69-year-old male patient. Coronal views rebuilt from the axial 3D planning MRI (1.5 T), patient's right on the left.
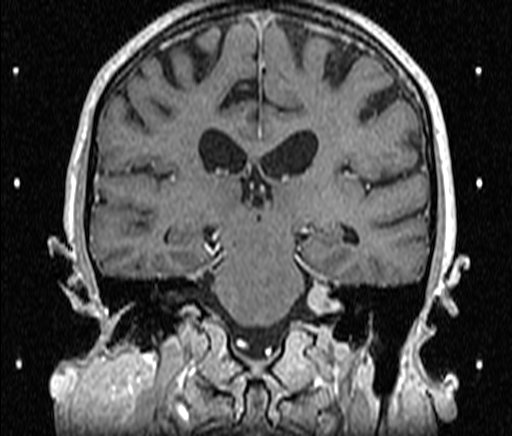
Contrast-enhanced T1-weighted, coronal plane 1 of 3, front to back.
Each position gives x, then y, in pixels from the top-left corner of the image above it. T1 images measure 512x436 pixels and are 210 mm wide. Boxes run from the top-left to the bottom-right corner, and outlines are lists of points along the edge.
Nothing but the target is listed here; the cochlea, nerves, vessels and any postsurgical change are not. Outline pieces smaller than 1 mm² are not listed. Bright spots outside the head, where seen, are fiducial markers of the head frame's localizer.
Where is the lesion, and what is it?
Vestibular schwannoma on the left, box {"x1": 308, "y1": 285, "x2": 340, "y2": 314}. It measures 13 mm from side to side and 12 mm from top to bottom in this plane. It is bright after contrast.
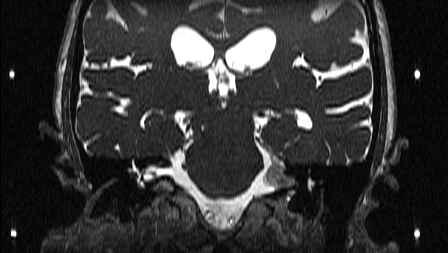
Thin-slice T2-weighted CISS, same coronal plane.
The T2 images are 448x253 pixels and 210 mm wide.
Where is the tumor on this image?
The tumor on this image: box {"x1": 267, "y1": 163, "x2": 295, "y2": 188}. It measures 13 mm from side to side and 12 mm from top to bottom in this plane. Compared with the bright fluid it appears gray.
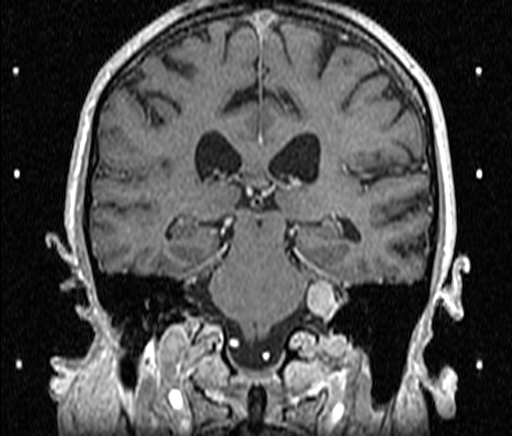
Contrast-enhanced T1-weighted, coronal plane 2 of 3, front to back.
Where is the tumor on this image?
The tumor on this image: box {"x1": 307, "y1": 281, "x2": 337, "y2": 317}. It measures 12 mm from side to side and 15 mm from top to bottom in this plane. The lesion enhances fairly homogeneously.
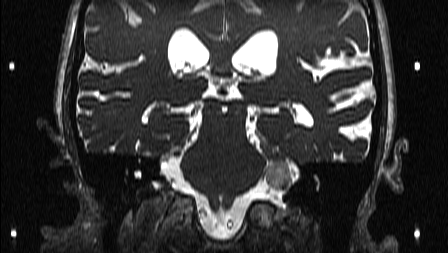
Thin-slice T2-weighted CISS, same coronal plane.
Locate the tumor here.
The tumor on this image: box {"x1": 266, "y1": 160, "x2": 292, "y2": 191}. It measures 12 mm from side to side and 15 mm from top to bottom in this plane.
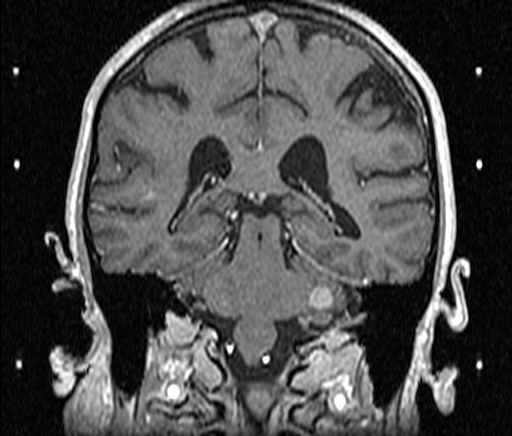
Contrast-enhanced T1-weighted, coronal plane 3 of 3, front to back.
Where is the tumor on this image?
The tumor on this image: box {"x1": 310, "y1": 287, "x2": 332, "y2": 309}. It measures 9 mm from side to side and 9 mm from top to bottom in this plane. Enhancement is strong and mostly uniform.
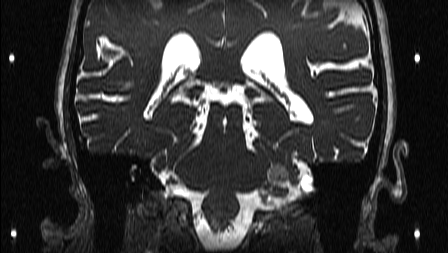
Thin-slice T2-weighted CISS, same coronal plane.
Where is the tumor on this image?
The tumor on this image: box {"x1": 269, "y1": 165, "x2": 288, "y2": 185}. It measures 8.9 mm from side to side and 9.4 mm from top to bottom in this plane. Its signal is lower than that of CSF on this sequence.
From the outlines on all axial T1 slices, the tumor spans 18 mm from side to side, 16 mm from front to back and 15 mm from bottom to top; its volume is 1.4 cm³.